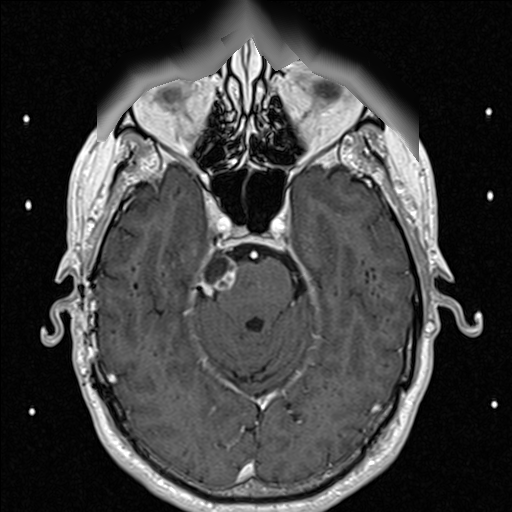
67-year-old man. Axial 1.5 T MRI through the skull base and posterior fossa, done to plan Gamma Knife treatment; right side of the patient on the left.
T1-weighted with contrast image, slice 43/120 from the bottom; slice spacing 1.5 mm.
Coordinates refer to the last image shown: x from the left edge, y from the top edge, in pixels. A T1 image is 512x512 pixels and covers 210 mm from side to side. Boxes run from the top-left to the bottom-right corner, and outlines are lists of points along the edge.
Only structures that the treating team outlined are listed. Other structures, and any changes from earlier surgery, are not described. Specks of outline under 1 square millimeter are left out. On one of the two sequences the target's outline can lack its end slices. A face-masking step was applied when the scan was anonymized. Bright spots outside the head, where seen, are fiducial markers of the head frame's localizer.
On the patient's right side there is an acoustic neuroma (vestibular schwannoma): box left=195, top=255, right=238, bottom=295. Longest in-plane diameter 19 mm, perpendicular width 15 mm. It is largely non-enhancing inside, a cystic-looking pattern.
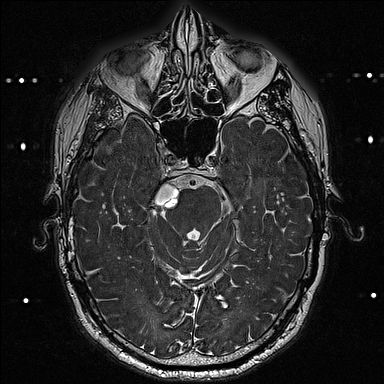
T2-weighted 3D turbo spin-echo image at about the same level (slice 22 of 40).
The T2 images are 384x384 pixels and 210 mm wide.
Schwannoma, box left=152, top=183, right=180, bottom=210. Longest in-plane diameter 16 mm, perpendicular width 14 mm.
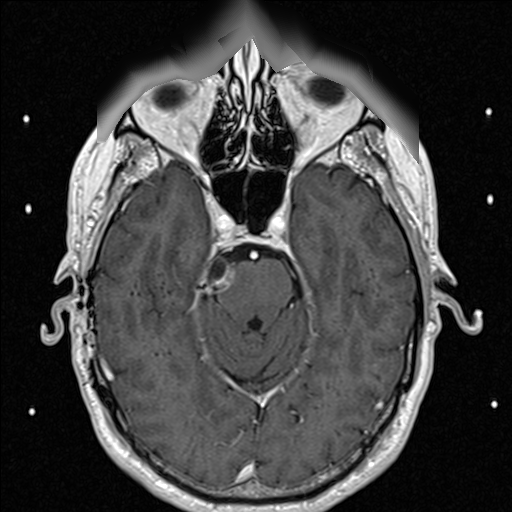
Slice 44 of 120, T1-weighted with contrast.
Schwannoma, box left=203, top=256, right=236, bottom=290. Longest in-plane diameter 15 mm, perpendicular width 14 mm.
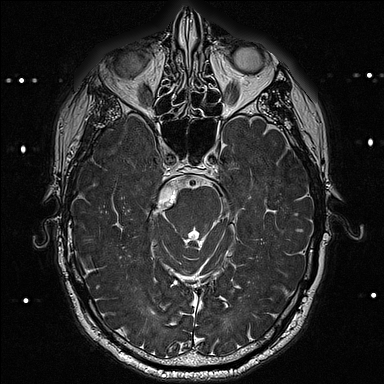
T2-weighted 3D turbo spin-echo image at about the same level (slice 23 of 40).
Schwannoma, box left=157, top=187, right=178, bottom=209. Longest in-plane diameter 13 mm, perpendicular width 11 mm.
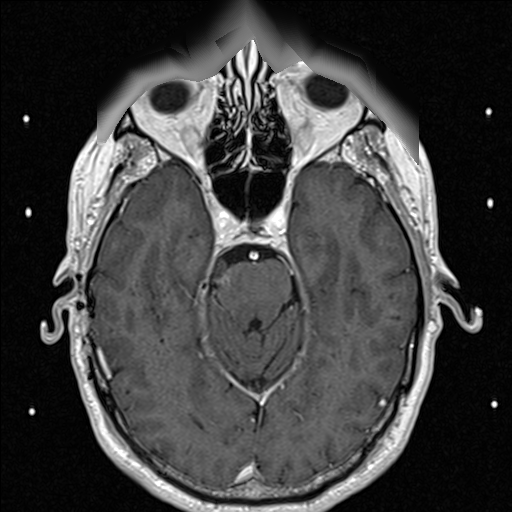
Slice 45 of 120, T1-weighted with contrast.
Schwannoma, box left=209, top=265, right=232, bottom=291. Longest in-plane diameter 11 mm, perpendicular width 9.7 mm. This is the highest slice with a tumor outline.
These levels pass through the upper part of a right acoustic neuroma (vestibular schwannoma) that spans 24 mm from bottom to top.